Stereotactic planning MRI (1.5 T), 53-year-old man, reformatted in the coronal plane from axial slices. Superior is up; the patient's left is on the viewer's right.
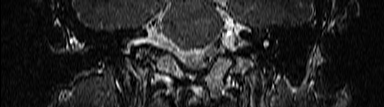
T2-weighted 3D turbo spin-echo, coronal plane 1 of 3, front to back.
FINDINGS:
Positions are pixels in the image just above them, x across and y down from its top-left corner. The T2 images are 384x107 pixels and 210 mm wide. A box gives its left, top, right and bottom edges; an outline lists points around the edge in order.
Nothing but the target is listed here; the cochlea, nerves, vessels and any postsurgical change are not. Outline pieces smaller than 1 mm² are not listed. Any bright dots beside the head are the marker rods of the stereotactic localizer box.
Left vestibular schwannoma (acoustic neuroma): box {"x1": 222, "y1": 30, "x2": 249, "y2": 51}. It measures 15 mm from side to side and 11 mm from top to bottom in this plane.
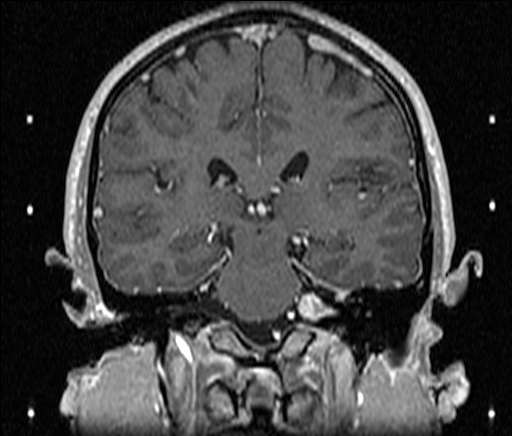
The same plane, post-gadolinium T1-weighted.
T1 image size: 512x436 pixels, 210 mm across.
Tumor: box {"x1": 298, "y1": 293, "x2": 334, "y2": 320}. It measures 15 mm from side to side and 11 mm from top to bottom in this plane. It enhances and is brighter than brain.
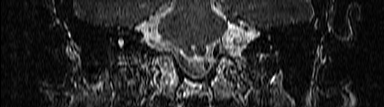
T2-weighted 3D turbo spin-echo, coronal plane 2 of 3, front to back.
Tumor: box {"x1": 222, "y1": 29, "x2": 247, "y2": 53}. It measures 14 mm from side to side and 13 mm from top to bottom in this plane.
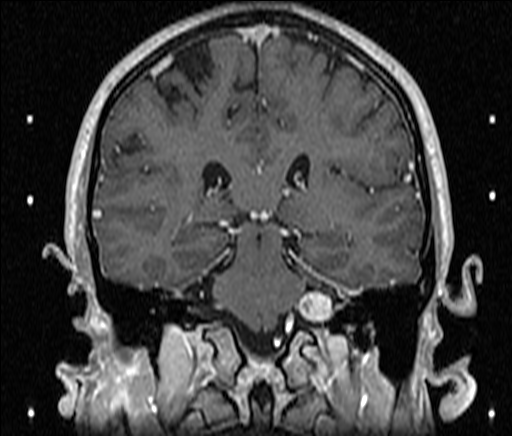
The same plane, post-gadolinium T1-weighted.
Tumor: box {"x1": 298, "y1": 291, "x2": 332, "y2": 324}. It measures 14 mm from side to side and 14 mm from top to bottom in this plane. The lesion enhances.
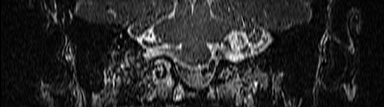
T2-weighted 3D turbo spin-echo, coronal plane 3 of 3, front to back.
Tumor: box {"x1": 228, "y1": 31, "x2": 247, "y2": 51}. It measures 10 mm from side to side and 11 mm from top to bottom in this plane.
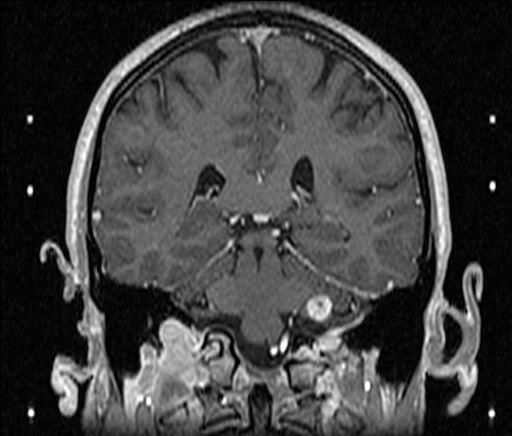
The same plane, post-gadolinium T1-weighted.
Tumor: box {"x1": 306, "y1": 295, "x2": 332, "y2": 321}. It measures 11 mm from side to side and 11 mm from top to bottom in this plane. It enhances and is brighter than brain.
Summary:
From the outlines on all axial T1 slices, the tumor spans 21 mm from side to side, 16 mm from front to back and 14 mm from bottom to top; its volume is 1.5 cm³.